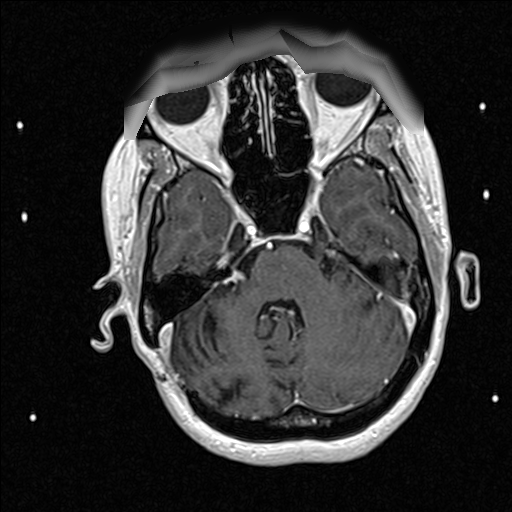
46-year-old woman. Axial 1.5 T MRI through the skull base and posterior fossa, done to plan Gamma Knife treatment; right side of the patient on the left.
Contrast-enhanced T1-weighted 3D gradient-echo image, slice 40/120 from the bottom; slice spacing 1.5 mm.
Findings:
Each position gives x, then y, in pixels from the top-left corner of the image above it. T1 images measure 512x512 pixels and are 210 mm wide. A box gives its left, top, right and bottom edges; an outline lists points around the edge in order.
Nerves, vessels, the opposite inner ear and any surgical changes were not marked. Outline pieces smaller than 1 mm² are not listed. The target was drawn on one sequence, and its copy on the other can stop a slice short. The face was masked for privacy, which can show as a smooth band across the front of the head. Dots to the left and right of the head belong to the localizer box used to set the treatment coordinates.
On the patient's right side there is a vestibular schwannoma: box (x1=227 y1=271 x2=245 y2=282). Longest in-plane diameter 7.4 mm, perpendicular width 4.5 mm. It enhances and is brighter than brain.
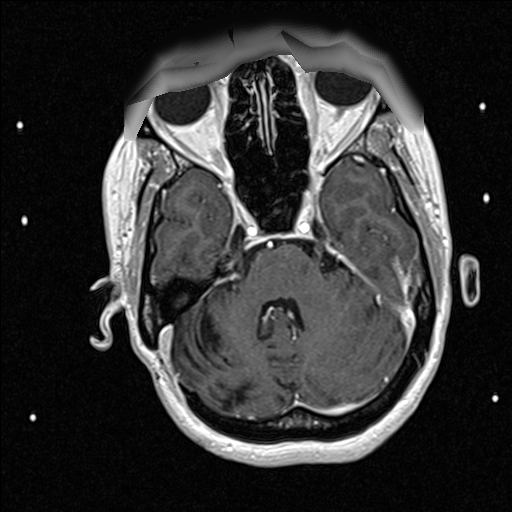
Slice 41 of 120, contrast-enhanced T1-weighted 3D gradient-echo.
Tumor: box (x1=229 y1=273 x2=240 y2=280). Longest in-plane diameter 4.4 mm, perpendicular width 2.9 mm. This slice clips the upper edge of the tumor.
IMPRESSION:
These levels pass through the upper part of the tumor, which is 12 mm tall in all.